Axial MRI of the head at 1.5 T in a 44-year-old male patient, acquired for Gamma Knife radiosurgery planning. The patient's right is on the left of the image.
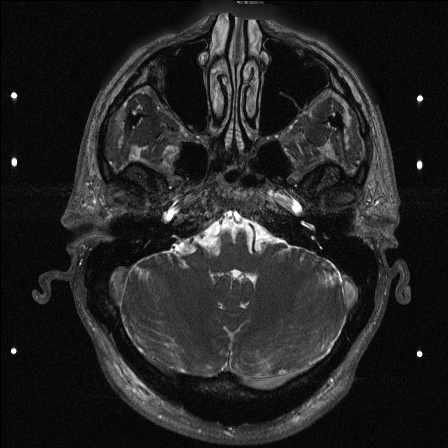
Slice 11 of 80, high-resolution T2-weighted (CISS) (1.5 mm spacing, numbered from below).
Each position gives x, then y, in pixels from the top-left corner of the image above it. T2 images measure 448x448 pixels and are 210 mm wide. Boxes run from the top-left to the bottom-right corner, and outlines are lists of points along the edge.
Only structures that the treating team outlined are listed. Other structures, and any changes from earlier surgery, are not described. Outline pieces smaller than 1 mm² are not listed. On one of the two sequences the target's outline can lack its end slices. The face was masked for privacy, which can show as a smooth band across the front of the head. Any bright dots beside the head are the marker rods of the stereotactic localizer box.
Right vestibular schwannoma: outline (194 247), (188 253), (184 254), (181 252), (178 244), (180 241), (187 241), (193 244). Longest in-plane diameter 7.6 mm, perpendicular width 6.3 mm.
This level passes through the lower part of the tumor, which is 20 mm tall in all.